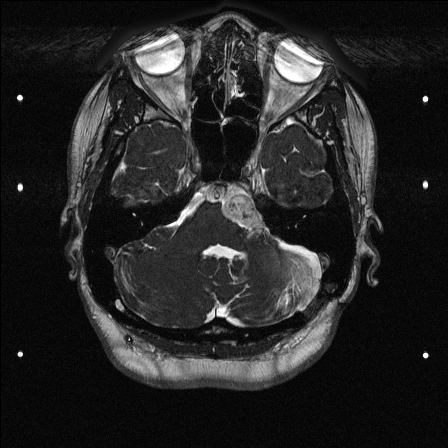
MRI through the posterior fossa, axial plane, 1.5 T. 25-year-old woman; planning study for stereotactic radiosurgery. Anterior is up and the patient's left is on the viewer's right.
Slice 19 of 80, CISS (1.5 mm spacing, numbered from below).
FINDINGS:
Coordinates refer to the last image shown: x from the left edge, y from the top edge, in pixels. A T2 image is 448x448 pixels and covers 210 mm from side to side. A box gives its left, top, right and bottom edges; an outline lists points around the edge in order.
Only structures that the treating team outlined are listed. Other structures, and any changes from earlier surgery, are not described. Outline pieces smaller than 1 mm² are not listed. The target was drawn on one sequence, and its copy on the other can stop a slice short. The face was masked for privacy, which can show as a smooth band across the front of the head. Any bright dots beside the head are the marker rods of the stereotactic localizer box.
There is a left-sided vestibular schwannoma, box {"x1": 221, "y1": 194, "x2": 261, "y2": 229}. It measures 20 x 15 mm on this slice (longest diameter and the width at right angles to it). Compared with the bright fluid it appears gray.
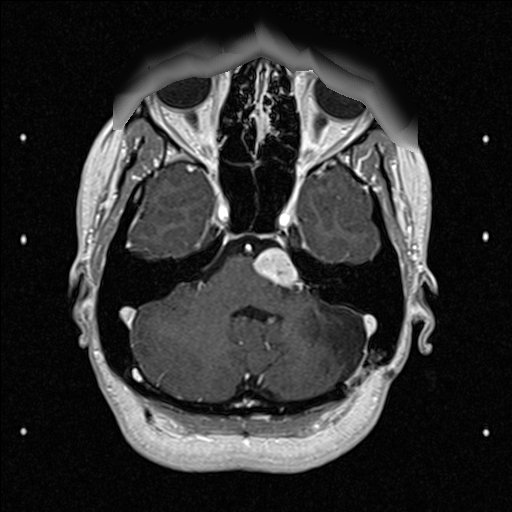
The matching T1-weighted with contrast slice (40 of 120).
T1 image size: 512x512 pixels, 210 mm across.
The tumor on this image: box {"x1": 253, "y1": 247, "x2": 299, "y2": 288}. It measures 19 x 15 mm on this slice (longest diameter and the width at right angles to it). The lesion enhances fairly homogeneously.
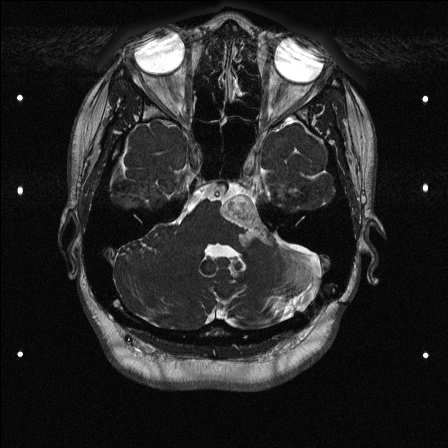
CISS, one slice higher (20/80).
The tumor on this image: box {"x1": 220, "y1": 194, "x2": 262, "y2": 230}. It measures 21 x 15 mm on this slice (longest diameter and the width at right angles to it).
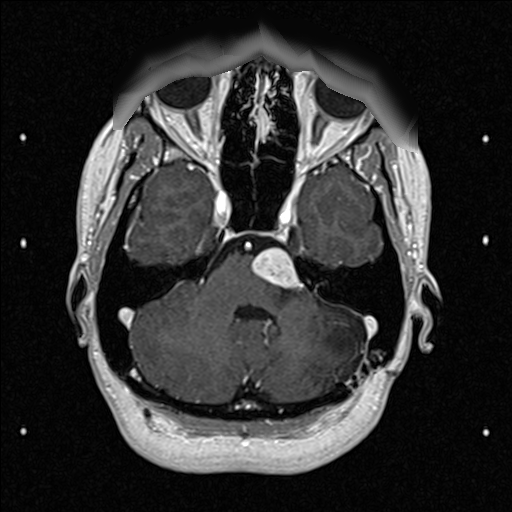
The matching T1-weighted with contrast slice (41 of 120).
The tumor on this image: box {"x1": 251, "y1": 247, "x2": 299, "y2": 288}. It measures 21 x 15 mm on this slice (longest diameter and the width at right angles to it).
IMPRESSION:
These levels pass through the middle part of the tumor, which is 24 mm tall in all.